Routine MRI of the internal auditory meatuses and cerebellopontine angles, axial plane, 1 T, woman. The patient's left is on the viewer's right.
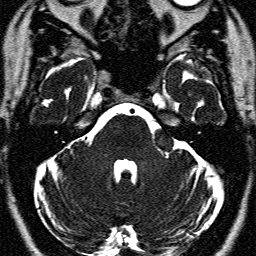
Slice 19 of 30, T2-weighted (0.8 mm spacing, numbered from below).
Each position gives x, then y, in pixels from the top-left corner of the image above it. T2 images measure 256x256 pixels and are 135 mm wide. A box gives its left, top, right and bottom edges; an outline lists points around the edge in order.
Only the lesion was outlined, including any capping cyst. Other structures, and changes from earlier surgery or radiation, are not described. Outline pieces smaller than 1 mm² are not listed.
On the patient's left side there is a vestibular schwannoma: box {"x1": 154, "y1": 129, "x2": 174, "y2": 152}. Longest in-plane diameter 14 mm, perpendicular width 9.7 mm. Its signal is lower than that of CSF on this sequence.
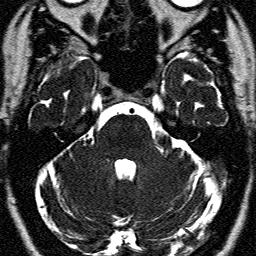
1.5 mm higher: slice 21/30.
Tumor: box {"x1": 156, "y1": 130, "x2": 171, "y2": 151}. Longest in-plane diameter 13 mm, perpendicular width 6.5 mm. Compared with the bright fluid it appears gray.
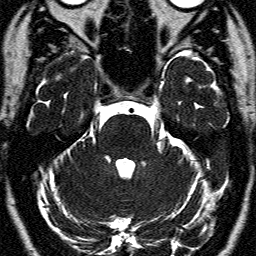
1.5 mm higher: slice 23/30.
Tumor: box {"x1": 162, "y1": 139, "x2": 166, "y2": 151}. Longest in-plane diameter 6.4 mm, perpendicular width 2.3 mm. This slice clips the upper edge of the tumor.
These levels pass through the upper part of the tumor, which is 14 mm tall in all.